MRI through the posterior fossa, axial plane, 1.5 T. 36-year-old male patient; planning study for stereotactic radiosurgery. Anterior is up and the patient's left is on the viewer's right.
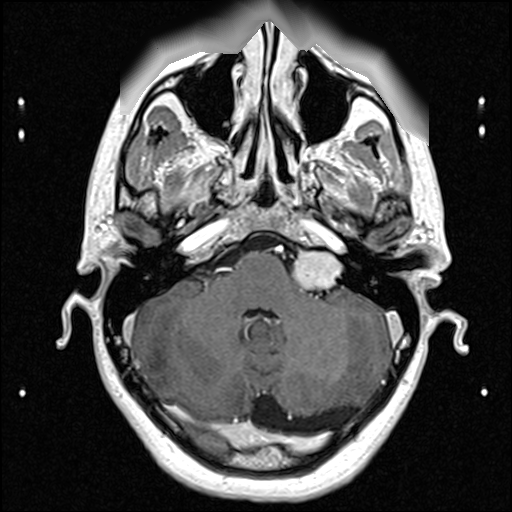
Contrast-enhanced T1-weighted 3D gradient-echo, slice 31 of 120 (counted upward, 1.5 mm apart).
Findings:
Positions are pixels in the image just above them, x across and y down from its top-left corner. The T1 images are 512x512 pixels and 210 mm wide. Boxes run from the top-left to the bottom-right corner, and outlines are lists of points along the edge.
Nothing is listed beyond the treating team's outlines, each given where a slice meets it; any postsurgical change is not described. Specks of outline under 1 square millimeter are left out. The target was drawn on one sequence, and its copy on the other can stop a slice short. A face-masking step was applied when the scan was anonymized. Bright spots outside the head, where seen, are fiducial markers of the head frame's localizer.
On the patient's left side there is a vestibular schwannoma (acoustic neuroma): box {"x1": 294, "y1": 251, "x2": 342, "y2": 290}. It measures 20 x 17 mm on this slice (longest diameter and the width at right angles to it). It enhances strongly and fairly evenly.
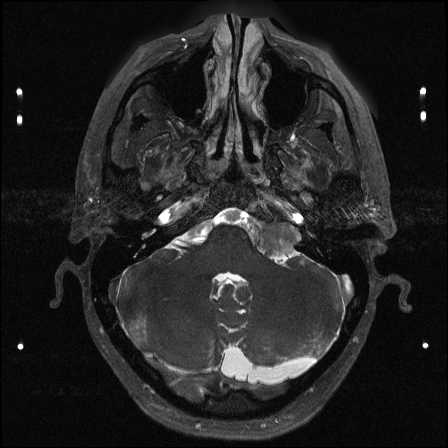
The matching CISS slice (7 of 80).
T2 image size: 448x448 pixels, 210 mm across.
Tumor: box {"x1": 260, "y1": 224, "x2": 299, "y2": 254}. It measures 18 x 15 mm on this slice (longest diameter and the width at right angles to it). It is darker than the cerebrospinal fluid.
IMPRESSION:
This level passes through the lower part of the tumor, which is 16 mm tall in all.